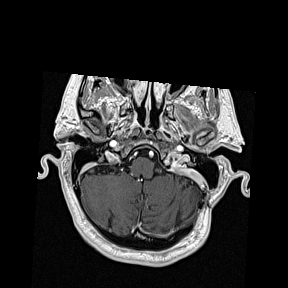
Axial MRI of the internal auditory canals at 1.5 T in a male patient, from routine clinical care. The patient's right is on the left of the image.
Contrast-enhanced T1-weighted image, slice 27/120 from the bottom; slice spacing 1.5 mm.
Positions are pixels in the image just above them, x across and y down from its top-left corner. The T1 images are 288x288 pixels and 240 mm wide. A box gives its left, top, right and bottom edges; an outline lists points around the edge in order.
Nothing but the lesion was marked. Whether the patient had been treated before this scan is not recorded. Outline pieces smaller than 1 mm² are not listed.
Vestibular schwannoma on the left, box (x1=155 y1=168 x2=163 y2=174). It measures 7.3 x 5.8 mm on this slice (longest diameter and the width at right angles to it). The tumor's outline begins on this slice and continues upward.
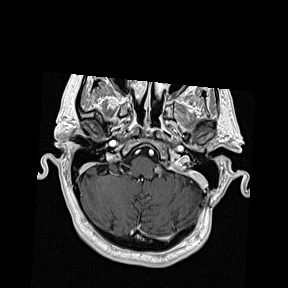
Slice 28 of 120.
Schwannoma, box (x1=155 y1=165 x2=162 y2=174). It measures 8.1 x 6.9 mm on this slice (longest diameter and the width at right angles to it). The lesion enhances fairly homogeneously.
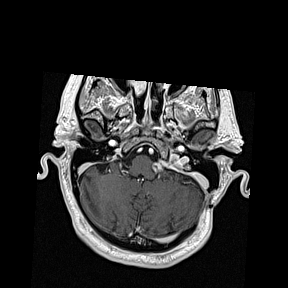
Slice 29 of 120.
Schwannoma, box (x1=152 y1=159 x2=169 y2=174). It measures 14 x 11 mm on this slice (longest diameter and the width at right angles to it). It enhances unevenly, with darker areas inside.
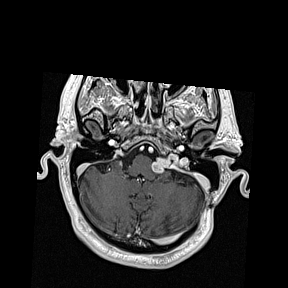
Slice 30 of 120.
Schwannoma, box (x1=151 y1=157 x2=171 y2=175). It measures 18 x 15 mm on this slice (longest diameter and the width at right angles to it). It is bright after contrast.
These levels pass through the lower part of a left vestibular schwannoma that spans 30 mm from bottom to top.